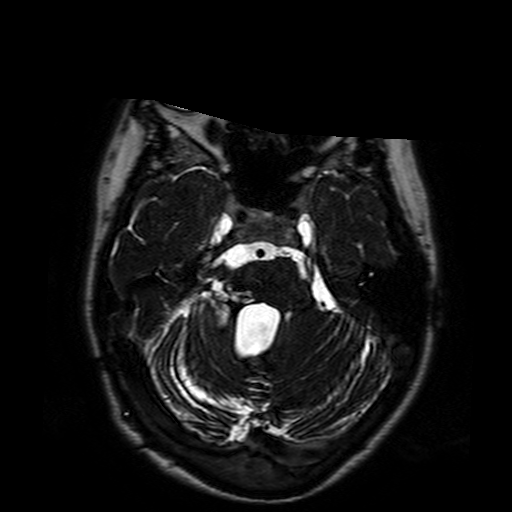
Axial MRI of the internal auditory canals at 1.5 T in a woman, from routine clinical care. The patient's right is on the left of the image.
High-resolution T2-weighted (DRIVE) image, slice 50/77 from the bottom; slice spacing 0.7 mm.
FINDINGS:
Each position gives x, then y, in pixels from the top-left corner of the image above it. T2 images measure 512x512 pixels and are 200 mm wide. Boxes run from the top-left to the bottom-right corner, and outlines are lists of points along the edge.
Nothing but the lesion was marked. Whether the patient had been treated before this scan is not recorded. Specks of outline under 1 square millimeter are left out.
There is a right-sided vestibular schwannoma (acoustic neuroma), outline (x=221, y=265), (x=205, y=274), (x=205, y=277), (x=214, y=276), (x=216, y=281), (x=211, y=292), (x=201, y=295), (x=216, y=311), (x=217, y=326), (x=225, y=327), (x=229, y=318), (x=228, y=302), (x=247, y=304), (x=253, y=302), (x=253, y=297), (x=249, y=292), (x=232, y=292), (x=230, y=285), (x=224, y=285), (x=227, y=269). On this slice it is 24 mm along its longest axis and 20 mm across.
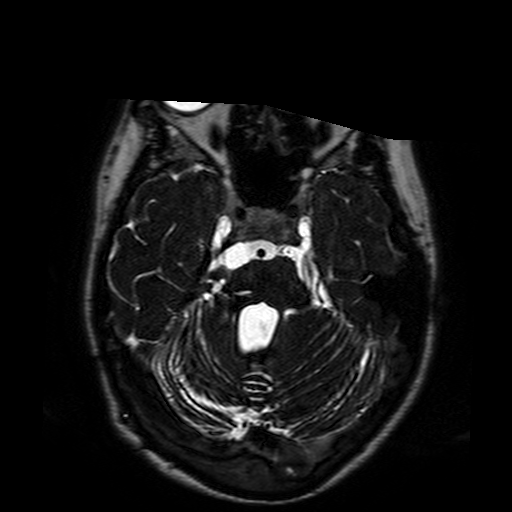
1.4 mm higher: slice 52/77.
The tumor on this image: 2 parts, outline (x=224, y=267), (x=218, y=267), (x=210, y=273), (x=209, y=278), (x=210, y=281), (x=214, y=283), (x=214, y=286), (x=212, y=287), (x=210, y=293), (x=205, y=293), (x=202, y=297), (x=204, y=302), (x=209, y=302), (x=209, y=308), (x=213, y=308), (x=214, y=296), (x=226, y=284), (x=228, y=270); box x1=236, y1=290, x2=251, y2=296.
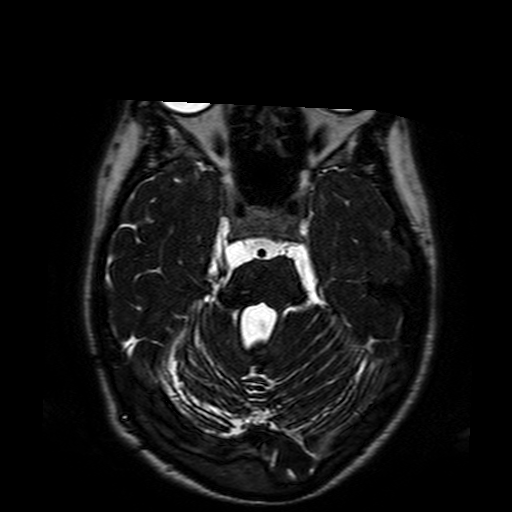
1.4 mm higher: slice 54/77.
The tumor on this image: 2 parts, outline (x=223, y=278), (x=219, y=278), (x=217, y=283), (x=213, y=286), (x=213, y=288), (x=212, y=288), (x=213, y=295), (x=212, y=296), (x=207, y=296), (x=206, y=298), (x=203, y=299), (x=205, y=302), (x=215, y=302), (x=215, y=296), (x=217, y=295), (x=218, y=292), (x=220, y=292), (x=220, y=288), (x=223, y=286); box x1=241, y1=292, x2=249, y2=294. The tumor's outline ends on this slice.
Summary:
These levels pass through the upper part of a right vestibular schwannoma (acoustic neuroma) that spans 13 mm from bottom to top.